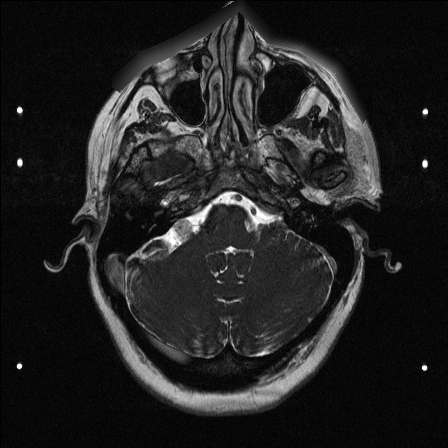
Axial MRI of the head at 1.5 T in a 59-year-old female patient, acquired for Gamma Knife radiosurgery planning. The patient's right is on the left of the image.
Heavily T2-weighted 3D CISS, slice 30 of 80 (counted upward, 1.5 mm apart).
Findings:
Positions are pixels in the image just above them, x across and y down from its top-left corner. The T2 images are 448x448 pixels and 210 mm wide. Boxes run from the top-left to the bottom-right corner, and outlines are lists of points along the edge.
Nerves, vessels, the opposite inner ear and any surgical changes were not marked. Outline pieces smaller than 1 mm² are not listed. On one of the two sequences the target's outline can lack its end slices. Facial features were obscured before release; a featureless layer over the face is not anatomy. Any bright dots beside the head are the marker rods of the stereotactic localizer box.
Vestibular schwannoma on the right, box left=176, top=221, right=193, bottom=239. It measures 8.5 x 8.4 mm on this slice (longest diameter and the width at right angles to it). It is darker than the cerebrospinal fluid.
IMPRESSION:
This level passes through the lower part of the tumor, which is 16 mm tall in all.